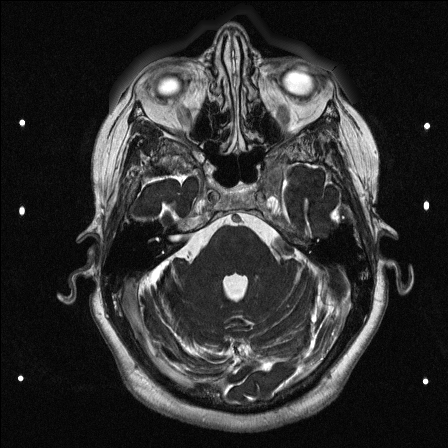
Axial MRI of the head at 1.5 T in a 74-year-old female patient, acquired for Gamma Knife radiosurgery planning. The patient's right is on the left of the image.
Slice 43 of 80, CISS (1.5 mm spacing, numbered from below).
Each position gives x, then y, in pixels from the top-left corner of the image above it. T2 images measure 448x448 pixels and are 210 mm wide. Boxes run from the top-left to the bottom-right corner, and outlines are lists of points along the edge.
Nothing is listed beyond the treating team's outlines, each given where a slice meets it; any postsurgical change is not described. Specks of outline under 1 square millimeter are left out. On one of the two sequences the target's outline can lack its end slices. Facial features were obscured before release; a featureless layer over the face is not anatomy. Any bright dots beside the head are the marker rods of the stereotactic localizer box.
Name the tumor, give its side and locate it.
Left vestibular schwannoma (acoustic neuroma): box left=274, top=238, right=289, bottom=255. It measures 8.3 x 6.1 mm on this slice (longest diameter and the width at right angles to it). Compared with the bright fluid it appears gray.
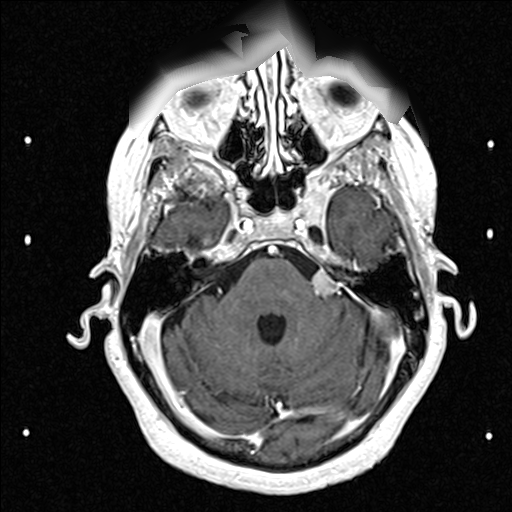
The matching contrast-enhanced T1-weighted 3D gradient-echo slice (40 of 120).
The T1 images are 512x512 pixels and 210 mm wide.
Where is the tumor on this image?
The tumor on this image: box left=312, top=268, right=338, bottom=295. It measures 12 x 8.8 mm on this slice (longest diameter and the width at right angles to it). It enhances and is brighter than brain.
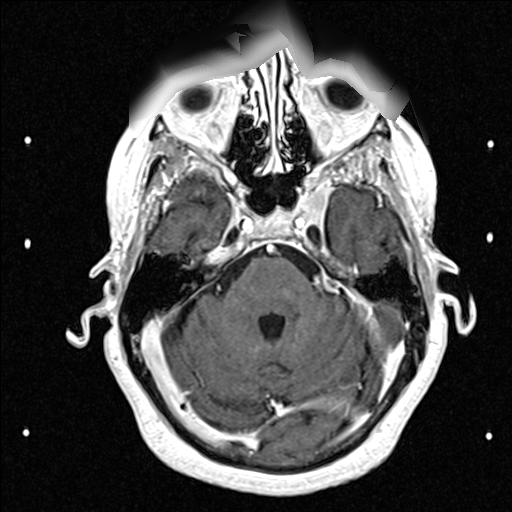
Slice 41 of 120, contrast-enhanced T1-weighted 3D gradient-echo.
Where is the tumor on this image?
The tumor on this image: box left=323, top=281, right=327, bottom=286. It measures 2.3 x 2.1 mm on this slice (longest diameter and the width at right angles to it). The tumor's outline ends on this slice.
These levels pass through the upper part of a left vestibular schwannoma (acoustic neuroma) that spans 14 mm from bottom to top.